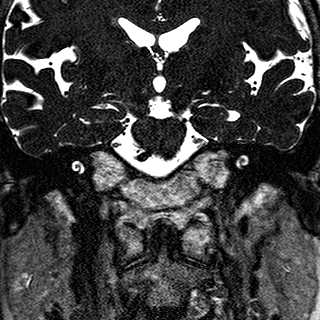
Coronal 1.5 T MRI through the temporal bones and posterior fossa of a woman; standard radiological display.
Slice 35 of 80, heavily T2-weighted (0.6 mm spacing, numbered from anterior to posterior).
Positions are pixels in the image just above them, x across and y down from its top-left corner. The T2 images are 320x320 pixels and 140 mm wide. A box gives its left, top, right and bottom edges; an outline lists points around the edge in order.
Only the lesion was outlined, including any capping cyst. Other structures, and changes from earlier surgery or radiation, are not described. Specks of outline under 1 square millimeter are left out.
Acoustic neuroma (vestibular schwannoma) on the left, box {"x1": 210, "y1": 147, "x2": 216, "y2": 149}. On this slice it is 4.8 mm along its longest axis and 1.2 mm across. This slice clips the front edge of the tumor.
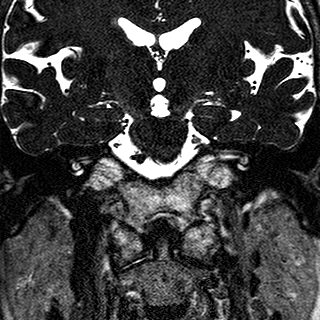
Slice 37 of 80.
Tumor: outline (197 146), (198 150), (209 150), (209 153), (224 153), (224 154), (233 154), (233 153), (235 153), (235 152), (227 152), (227 149), (212 147), (212 146), (208 146), (206 144), (199 144). On this slice it is 17 mm along its longest axis and 3.6 mm across.
These levels pass through the front part of the tumor, which measures 16 mm from front to back in all.